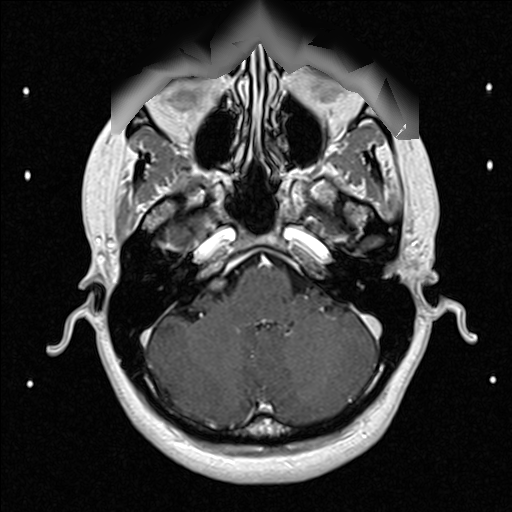
MRI through the posterior fossa, axial plane, 1.5 T. 46-year-old female patient; planning study for stereotactic radiosurgery. Anterior is up and the patient's left is on the viewer's right.
Contrast-enhanced T1-weighted image, slice 37/120 from the bottom; slice spacing 1.5 mm.
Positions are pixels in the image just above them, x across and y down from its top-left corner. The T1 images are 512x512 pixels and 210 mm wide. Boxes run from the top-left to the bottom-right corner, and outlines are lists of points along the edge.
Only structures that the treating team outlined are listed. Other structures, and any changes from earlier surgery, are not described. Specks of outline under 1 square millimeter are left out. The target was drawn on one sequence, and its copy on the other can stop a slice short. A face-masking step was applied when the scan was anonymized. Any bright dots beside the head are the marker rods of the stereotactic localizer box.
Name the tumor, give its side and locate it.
Acoustic neuroma (vestibular schwannoma) on the right, box left=211, top=280, right=225, bottom=289. On this slice it is 6.1 mm along its longest axis and 3.7 mm across. The lesion enhances. The tumor's outline begins on this slice and continues upward.
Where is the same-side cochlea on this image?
Cochlea on the right, 2 parts, box left=175, top=270, right=182, bottom=278; box left=184, top=270, right=188, bottom=276.
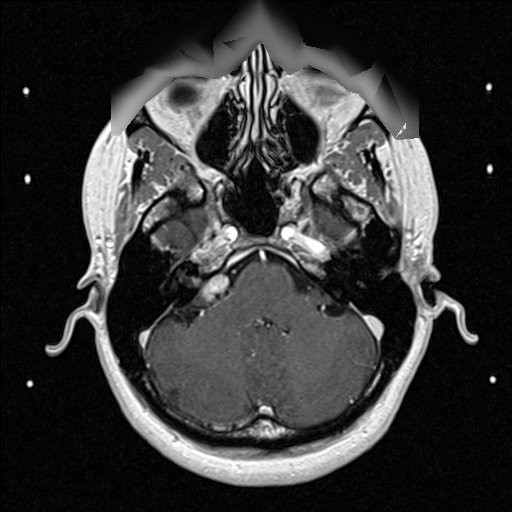
Next slice up, contrast-enhanced T1-weighted (38 of 120).
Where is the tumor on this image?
Tumor: 2 parts, box left=201, top=274, right=229, bottom=302; box left=192, top=278, right=200, bottom=285. The lesion enhances fairly homogeneously.
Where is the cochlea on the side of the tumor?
Cochlea on the right, 2 parts, box left=176, top=269, right=182, bottom=277; box left=183, top=269, right=188, bottom=274.
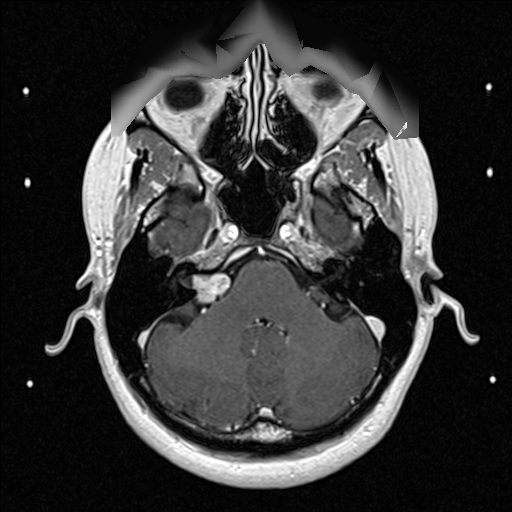
Next slice up, contrast-enhanced T1-weighted (39 of 120).
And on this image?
Tumor: box left=192, top=273, right=231, bottom=303. On this slice it is 16 mm along its longest axis and 14 mm across. Enhancement is strong and mostly uniform.
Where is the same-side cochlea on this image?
Cochlea on the right, box left=178, top=270, right=186, bottom=277.
These levels pass through the lower part of a right acoustic neuroma (vestibular schwannoma) that spans 14 mm from bottom to top.
At their closest over all slices, the outlines of the tumor and the cochlea are 3.2 mm apart.